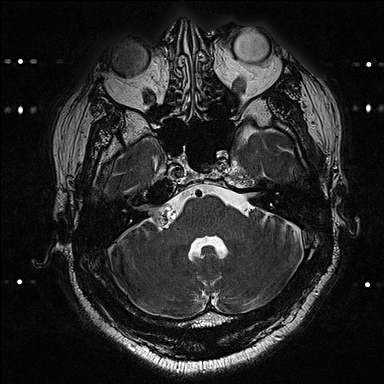
Stereotactic planning MRI (1.5 T), axial, 60-year-old man. Standard radiological display.
Slice 17 of 40, T2-weighted 3D turbo spin-echo (1.5 mm spacing, numbered from below).
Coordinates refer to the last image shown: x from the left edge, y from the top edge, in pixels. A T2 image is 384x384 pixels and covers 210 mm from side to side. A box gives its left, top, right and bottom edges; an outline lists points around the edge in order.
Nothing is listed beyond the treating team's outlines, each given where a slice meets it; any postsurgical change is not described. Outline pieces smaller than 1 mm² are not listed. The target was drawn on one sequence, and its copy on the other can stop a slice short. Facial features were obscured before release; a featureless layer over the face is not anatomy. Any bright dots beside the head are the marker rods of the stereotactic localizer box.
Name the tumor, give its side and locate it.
Vestibular schwannoma on the right, outline [176, 217], [175, 219], [167, 227], [160, 228], [155, 225], [152, 216], [149, 214], [149, 210], [139, 209], [141, 207], [147, 205], [169, 204], [176, 210]. On this slice it is 21 mm along its longest axis and 14 mm across.
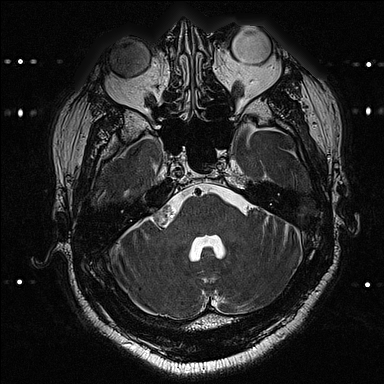
Next slice up, T2-weighted 3D turbo spin-echo (18 of 40).
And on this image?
The tumor on this image: outline [175, 212], [174, 218], [166, 226], [162, 227], [158, 225], [154, 219], [154, 216], [151, 212], [153, 209], [157, 208], [158, 209], [165, 205], [169, 206], [172, 207]. On this slice it is 13 mm along its longest axis and 12 mm across.
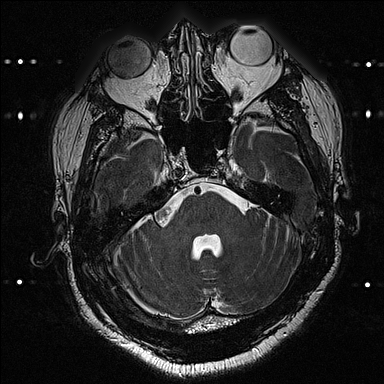
Next slice up, T2-weighted 3D turbo spin-echo (19 of 40).
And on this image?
The tumor on this image: outline [171, 210], [172, 214], [172, 216], [165, 225], [160, 225], [157, 222], [155, 216], [160, 209], [164, 208], [168, 208]. On this slice it is 10 mm along its longest axis and 8.3 mm across.
These levels pass through the upper part of a right vestibular schwannoma that spans 14 mm from bottom to top.